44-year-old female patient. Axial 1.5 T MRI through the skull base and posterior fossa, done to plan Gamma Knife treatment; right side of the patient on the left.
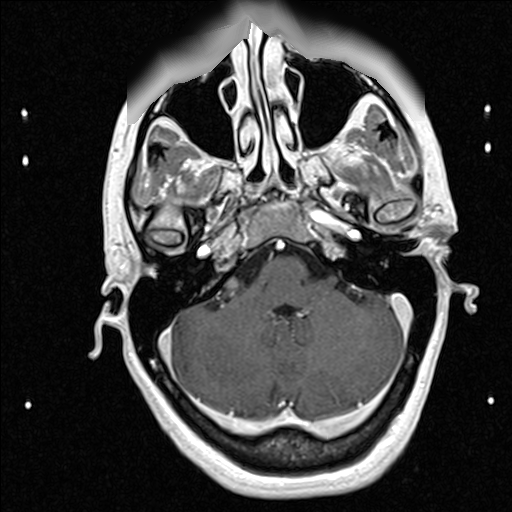
Contrast-enhanced T1-weighted image, slice 36/120 from the bottom; slice spacing 1.5 mm.
Findings:
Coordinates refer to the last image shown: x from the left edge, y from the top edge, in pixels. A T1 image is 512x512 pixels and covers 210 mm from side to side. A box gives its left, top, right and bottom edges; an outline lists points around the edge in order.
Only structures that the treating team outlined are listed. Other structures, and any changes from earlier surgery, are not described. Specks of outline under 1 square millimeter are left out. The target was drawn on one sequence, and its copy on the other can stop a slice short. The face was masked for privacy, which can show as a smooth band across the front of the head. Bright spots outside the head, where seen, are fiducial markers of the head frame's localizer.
Right acoustic neuroma (vestibular schwannoma): box x1=229, y1=280, x2=237, y2=287. Longest in-plane diameter 3.3 mm, perpendicular width 2.6 mm. It is bright after contrast. This is the lowest slice with a tumor outline.
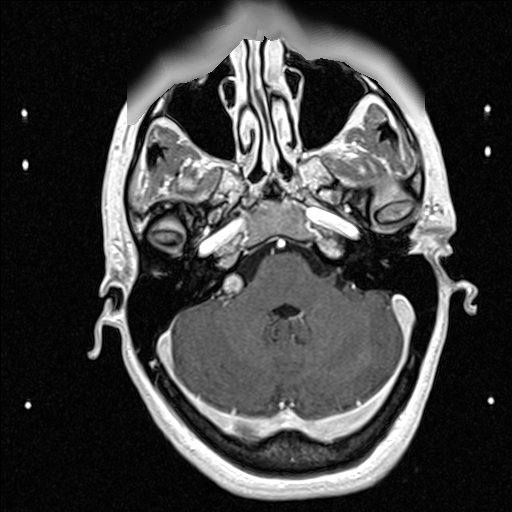
Slice 37 of 120, contrast-enhanced T1-weighted.
The tumor on this image: outline (x=224, y=289), (x=226, y=280), (x=232, y=275), (x=237, y=276), (x=242, y=281), (x=242, y=286), (x=238, y=292), (x=234, y=291), (x=230, y=293), (x=228, y=292). Longest in-plane diameter 8.2 mm, perpendicular width 7.6 mm. It enhances strongly and fairly evenly.
Right cochlea: box x1=201, y1=261, x2=205, y2=265.
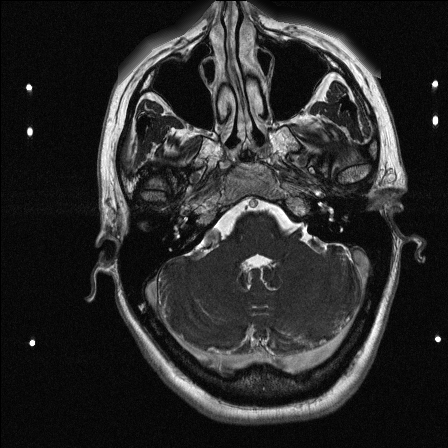
CISS image at about the same level (slice 32 of 80).
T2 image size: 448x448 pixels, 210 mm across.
The tumor on this image: outline (x=218, y=235), (x=218, y=239), (x=216, y=243), (x=213, y=242), (x=208, y=243), (x=205, y=240), (x=207, y=233), (x=211, y=230), (x=215, y=231). Longest in-plane diameter 6.6 mm, perpendicular width 6.3 mm. Compared with the bright fluid it appears gray.
Right cochlea: box x1=184, y1=217, x2=188, y2=221.
Summary:
These levels pass through the lower part of a right acoustic neuroma (vestibular schwannoma) that spans 10 mm from bottom to top.
The shortest distance from the tumor to the cochlea, over all slices, is 7.6 mm.